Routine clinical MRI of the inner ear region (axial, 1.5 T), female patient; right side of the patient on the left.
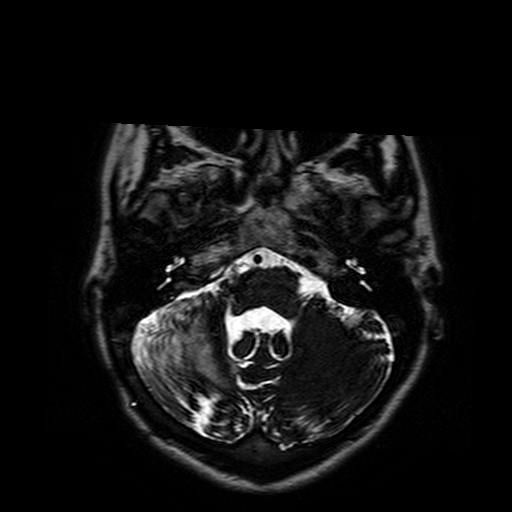
High-resolution T2-weighted (DRIVE), slice 37 of 77 (counted upward, 0.7 mm apart).
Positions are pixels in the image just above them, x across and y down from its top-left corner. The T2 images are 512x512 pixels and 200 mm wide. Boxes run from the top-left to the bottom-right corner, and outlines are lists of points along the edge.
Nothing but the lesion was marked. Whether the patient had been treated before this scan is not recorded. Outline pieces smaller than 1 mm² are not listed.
On the patient's right side there is an acoustic neuroma (vestibular schwannoma): 2 parts, outline (220 266), (217 263), (210 263), (209 265), (203 267), (203 269), (201 270), (201 276), (203 278), (208 278), (215 270), (218 270), (220 268); box {"x1": 229, "y1": 275, "x2": 237, "y2": 286}. The tumor's outline begins on this slice and continues upward.
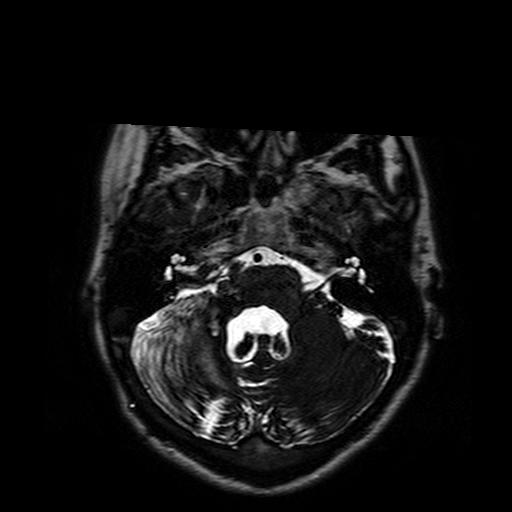
Slice 39 of 77.
Schwannoma, 3 parts, outline (241 265), (235 263), (231 266), (230 278), (221 279), (218 282), (218 293), (237 293), (245 291), (246 289), (251 287), (252 284), (248 277), (240 273); outline (219 266), (208 265), (208 264), (201 265), (201 267), (198 269), (198 274), (202 279), (205 280), (212 273), (217 272), (219 270); outline (215 307), (211 310), (210 322), (208 323), (208 325), (212 329), (213 335), (217 336), (217 335), (219 335), (219 327), (218 327), (218 323), (216 322), (216 314), (218 313), (218 307). Its signal is lower than that of CSF on this sequence.
These levels pass through the lower part of a right acoustic neuroma (vestibular schwannoma) that spans 13 mm from bottom to top.